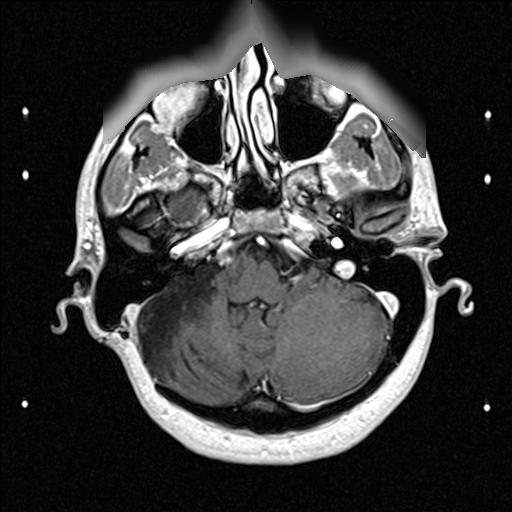
Axial MRI of the head at 1.5 T in a 45-year-old female patient, acquired for Gamma Knife radiosurgery planning. The patient's right is on the left of the image.
Slice 36 of 120, contrast-enhanced T1-weighted (1.5 mm spacing, numbered from below).
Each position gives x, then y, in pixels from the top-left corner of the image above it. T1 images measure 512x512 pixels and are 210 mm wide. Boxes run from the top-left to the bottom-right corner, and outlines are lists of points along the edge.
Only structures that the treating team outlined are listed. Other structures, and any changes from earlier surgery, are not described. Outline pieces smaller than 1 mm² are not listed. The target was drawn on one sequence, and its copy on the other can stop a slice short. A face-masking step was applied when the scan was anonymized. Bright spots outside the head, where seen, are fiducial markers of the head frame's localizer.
Vestibular schwannoma on the right, box {"x1": 218, "y1": 253, "x2": 232, "y2": 263}. On this slice it is 5.8 mm along its longest axis and 4.3 mm across. It is bright after contrast. This slice clips the lower edge of the tumor.
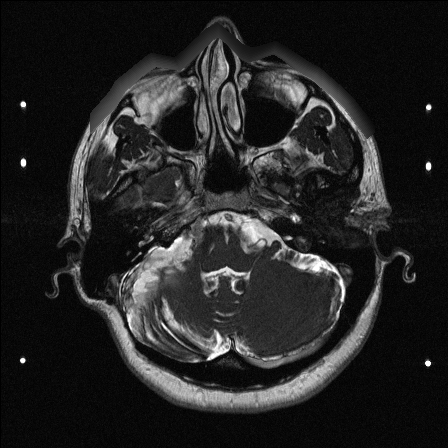
Slice 25 of 80, high-resolution T2-weighted (CISS) (1.5 mm spacing, numbered from below).
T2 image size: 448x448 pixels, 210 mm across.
Schwannoma, box {"x1": 184, "y1": 224, "x2": 205, "y2": 243}. On this slice it is 10 mm along its longest axis and 9 mm across. Its signal is lower than that of CSF on this sequence.
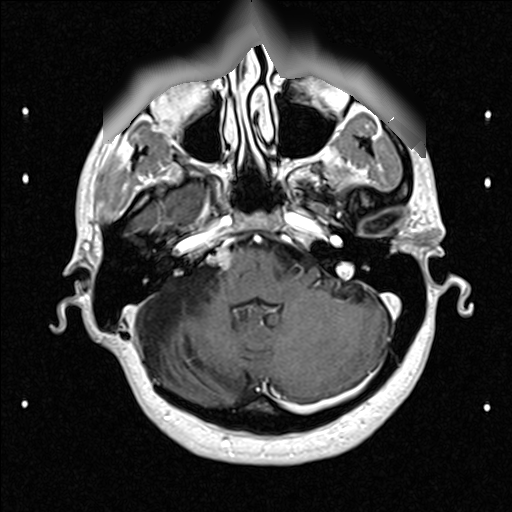
Nearly the same level, contrast-enhanced T1-weighted, slice 37/120.
Schwannoma, 2 parts, box {"x1": 206, "y1": 247, "x2": 233, "y2": 271}; box {"x1": 174, "y1": 270, "x2": 183, "y2": 276}. It enhances strongly and fairly evenly.
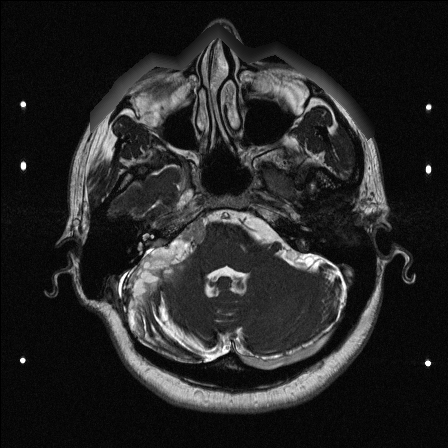
Next slice up, high-resolution T2-weighted (CISS) (26 of 80).
Schwannoma, 2 parts, box {"x1": 175, "y1": 220, "x2": 206, "y2": 245}; box {"x1": 147, "y1": 240, "x2": 167, "y2": 249}. It is darker than the cerebrospinal fluid.
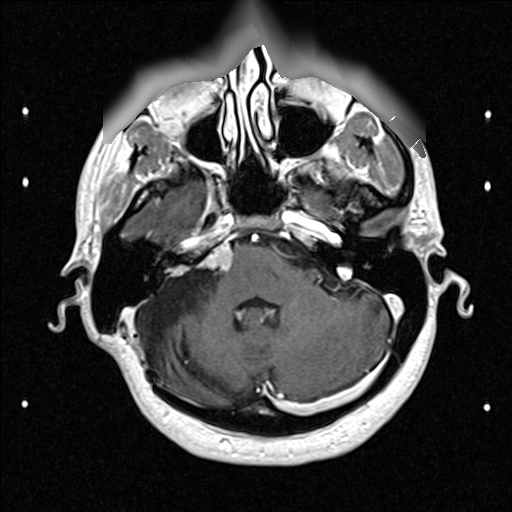
Nearly the same level, contrast-enhanced T1-weighted, slice 38/120.
Schwannoma, 2 parts, box {"x1": 196, "y1": 243, "x2": 233, "y2": 272}; box {"x1": 165, "y1": 265, "x2": 190, "y2": 276}.
These levels pass through the lower part of the tumor, which is 20 mm tall in all.